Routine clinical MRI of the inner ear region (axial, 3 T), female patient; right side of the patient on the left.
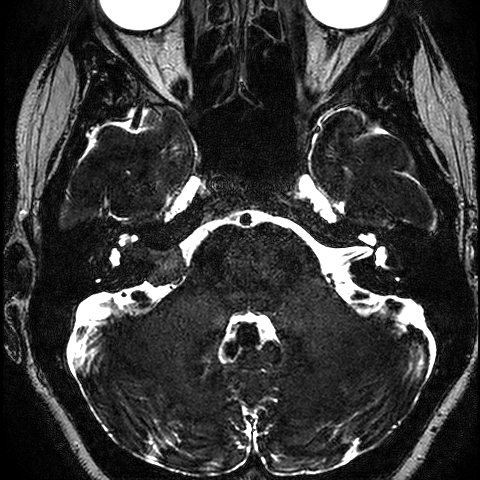
Heavily T2-weighted, slice 27 of 50 (counted upward, 0.5 mm apart).
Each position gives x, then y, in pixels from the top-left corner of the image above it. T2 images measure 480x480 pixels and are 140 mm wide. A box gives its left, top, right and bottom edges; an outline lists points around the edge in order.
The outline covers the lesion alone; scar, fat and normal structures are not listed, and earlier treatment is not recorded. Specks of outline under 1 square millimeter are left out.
On the patient's right side there is an acoustic neuroma (vestibular schwannoma): box {"x1": 126, "y1": 246, "x2": 187, "y2": 286}. It measures 19 x 14 mm on this slice (longest diameter and the width at right angles to it). It is darker than the cerebrospinal fluid.
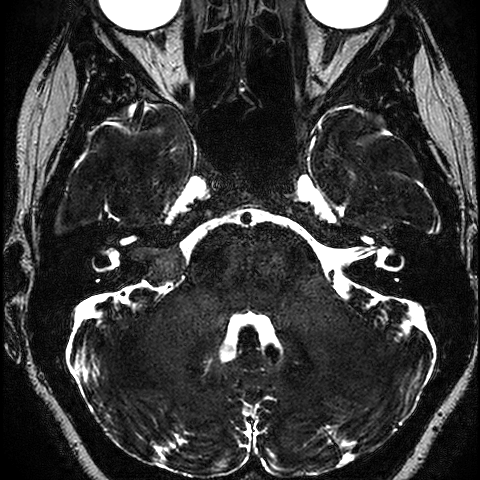
Slice 29 of 50, 1 mm higher.
The tumor on this image: box {"x1": 127, "y1": 244, "x2": 186, "y2": 286}. It measures 18 x 14 mm on this slice (longest diameter and the width at right angles to it).
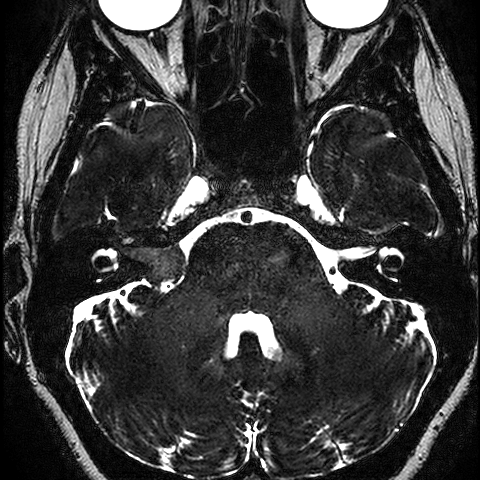
Slice 31 of 50, 1 mm higher.
The tumor on this image: box {"x1": 121, "y1": 247, "x2": 185, "y2": 285}. It measures 20 x 14 mm on this slice (longest diameter and the width at right angles to it).
These levels pass through the middle part of the tumor, which is 12 mm tall in all.